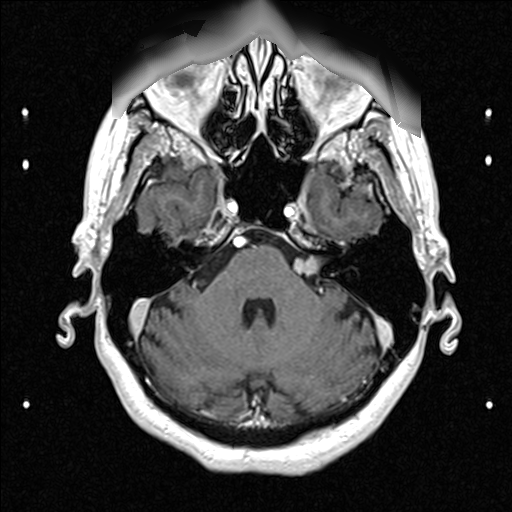
Axial MRI of the head at 1.5 T in a 64-year-old female patient, acquired for Gamma Knife radiosurgery planning. The patient's right is on the left of the image.
T1-weighted with contrast image, slice 32/120 from the bottom; slice spacing 1.5 mm.
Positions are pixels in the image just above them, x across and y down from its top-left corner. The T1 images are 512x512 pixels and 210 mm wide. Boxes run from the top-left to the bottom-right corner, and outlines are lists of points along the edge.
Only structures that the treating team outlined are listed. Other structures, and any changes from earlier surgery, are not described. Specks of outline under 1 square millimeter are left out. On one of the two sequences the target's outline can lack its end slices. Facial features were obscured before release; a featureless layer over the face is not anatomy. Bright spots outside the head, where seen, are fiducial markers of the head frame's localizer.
There is a left-sided acoustic neuroma (vestibular schwannoma), outline [321,266], [320,269], [315,273], [307,275], [304,273], [297,272], [294,269], [294,265], [296,259], [309,259], [312,256], [315,256], [320,259]. On this slice it is 12 mm along its longest axis and 7.9 mm across. It is bright after contrast.
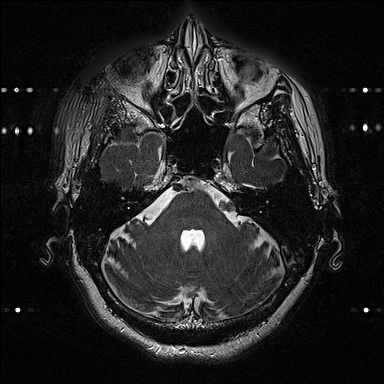
Nearly the same level, high-resolution T2-weighted, slice 21/40.
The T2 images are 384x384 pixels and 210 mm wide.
Schwannoma, outline [235,203], [234,209], [231,211], [228,212], [222,209], [220,206], [221,201], [232,201]. On this slice it is 8.6 mm along its longest axis and 6.6 mm across. Compared with the bright fluid it appears gray.
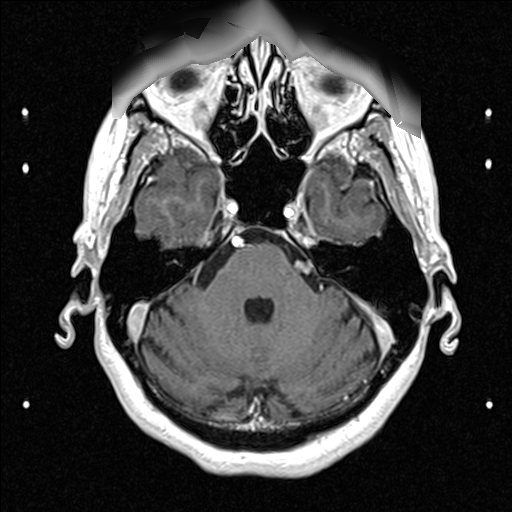
Slice 33 of 120, T1-weighted with contrast.
Schwannoma, box {"left": 295, "top": 261, "right": 311, "bottom": 274}. On this slice it is 6.9 mm along its longest axis and 4.5 mm across. It enhances and is brighter than brain.
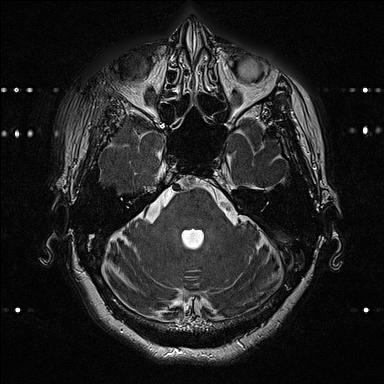
Nearly the same level, high-resolution T2-weighted, slice 22/40.
Schwannoma, box {"left": 224, "top": 205, "right": 230, "bottom": 211}. On this slice it is 4 mm along its longest axis and 3.1 mm across.
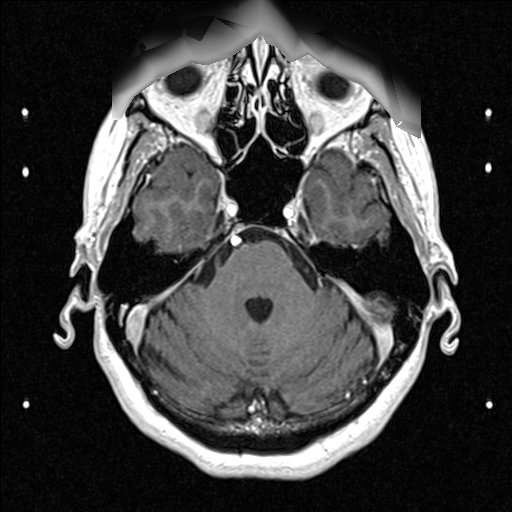
Slice 34 of 120, T1-weighted with contrast.
Schwannoma, box {"left": 304, "top": 269, "right": 308, "bottom": 273}. On this slice it is 1.6 mm along its longest axis and 1.4 mm across. This is the highest slice with a tumor outline.
These levels pass through the upper part of a left acoustic neuroma (vestibular schwannoma) that spans 10 mm from bottom to top.